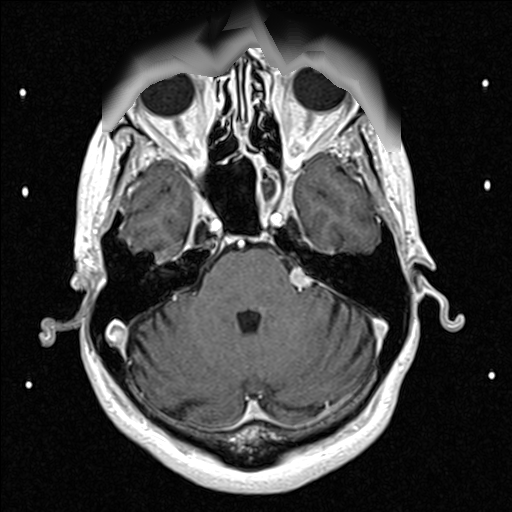
MRI through the posterior fossa, axial plane, 1.5 T. 68-year-old female patient; planning study for stereotactic radiosurgery. Anterior is up and the patient's left is on the viewer's right.
Contrast-enhanced T1-weighted image, slice 43/120 from the bottom; slice spacing 1.5 mm.
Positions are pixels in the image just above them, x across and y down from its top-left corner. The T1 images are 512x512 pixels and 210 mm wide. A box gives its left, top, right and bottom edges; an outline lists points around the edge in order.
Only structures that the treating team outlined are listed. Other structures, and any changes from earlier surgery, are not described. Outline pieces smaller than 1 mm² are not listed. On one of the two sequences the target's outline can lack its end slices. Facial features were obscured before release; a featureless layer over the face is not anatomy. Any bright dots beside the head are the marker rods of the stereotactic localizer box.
Left acoustic neuroma (vestibular schwannoma): box {"left": 290, "top": 267, "right": 312, "bottom": 287}. Longest in-plane diameter 9.3 mm, perpendicular width 7.9 mm. The lesion enhances fairly homogeneously.
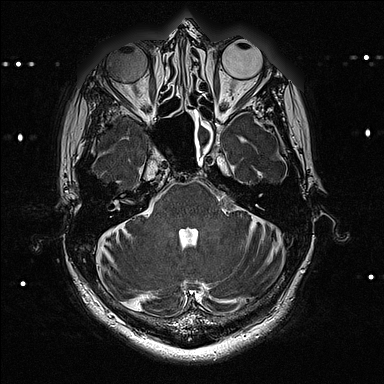
Thin-slice T2-weighted TSE image at about the same level (slice 24 of 40).
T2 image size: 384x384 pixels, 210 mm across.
The tumor on this image: box {"left": 219, "top": 195, "right": 238, "bottom": 211}. Longest in-plane diameter 10 mm, perpendicular width 8.8 mm. Its signal is lower than that of CSF on this sequence.
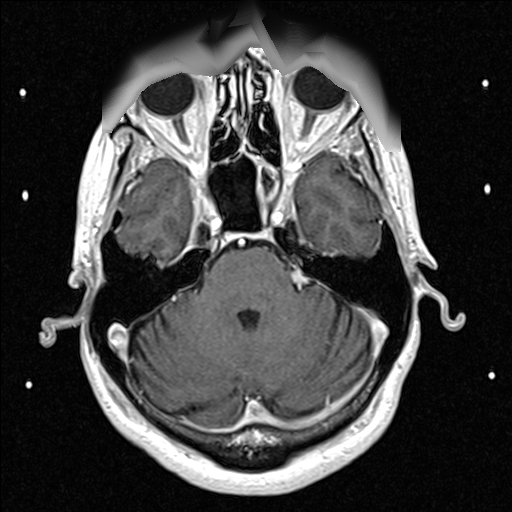
Slice 44 of 120, contrast-enhanced T1-weighted.
The tumor on this image: box {"left": 291, "top": 269, "right": 307, "bottom": 284}. Longest in-plane diameter 7 mm, perpendicular width 5.6 mm. It enhances and is brighter than brain.
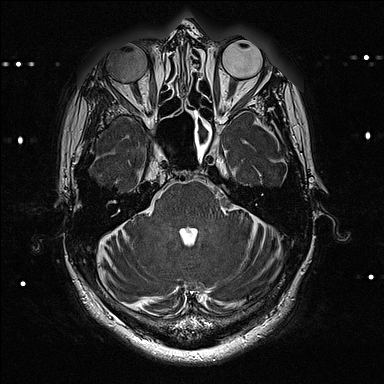
Thin-slice T2-weighted TSE image at about the same level (slice 25 of 40).
The tumor on this image: box {"left": 220, "top": 196, "right": 233, "bottom": 208}. Longest in-plane diameter 7.5 mm, perpendicular width 6.1 mm. Compared with the bright fluid it appears gray.
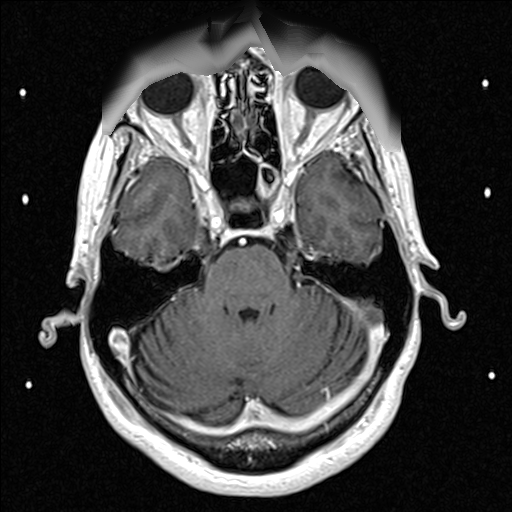
Slice 45 of 120, contrast-enhanced T1-weighted.
The tumor on this image: box {"left": 294, "top": 274, "right": 302, "bottom": 280}. Longest in-plane diameter 3.2 mm, perpendicular width 2.3 mm. The tumor's outline ends on this slice.
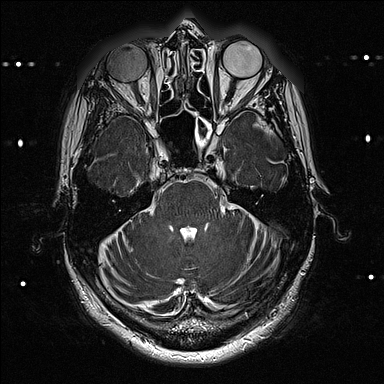
Thin-slice T2-weighted TSE image at about the same level (slice 26 of 40).
The tumor on this image: box {"left": 222, "top": 200, "right": 228, "bottom": 205}. Longest in-plane diameter 3.8 mm, perpendicular width 3 mm.
These levels pass through the upper part of a left acoustic neuroma (vestibular schwannoma) that spans 12 mm from bottom to top.